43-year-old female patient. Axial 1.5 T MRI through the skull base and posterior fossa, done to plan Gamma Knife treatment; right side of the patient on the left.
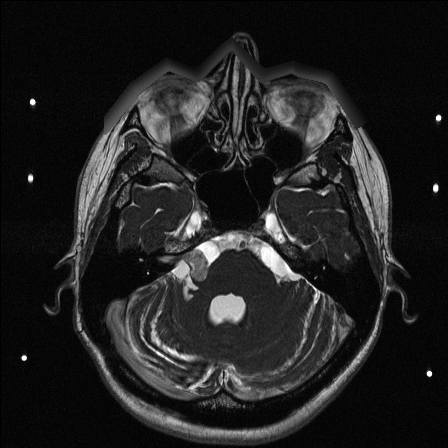
Slice 29 of 80, high-resolution T2-weighted (CISS) (1.5 mm spacing, numbered from below).
FINDINGS:
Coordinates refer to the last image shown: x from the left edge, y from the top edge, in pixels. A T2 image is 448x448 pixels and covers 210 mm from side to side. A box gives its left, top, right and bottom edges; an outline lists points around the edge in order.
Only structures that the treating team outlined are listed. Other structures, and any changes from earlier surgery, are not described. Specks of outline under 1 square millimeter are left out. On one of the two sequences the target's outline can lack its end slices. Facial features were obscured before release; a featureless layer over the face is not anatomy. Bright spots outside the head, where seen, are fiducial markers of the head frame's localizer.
Acoustic neuroma (vestibular schwannoma) on the right, outline (201, 281), (195, 280), (194, 276), (191, 274), (191, 265), (185, 262), (184, 258), (186, 255), (194, 249), (199, 250), (202, 252), (208, 263), (208, 272), (204, 279). Longest in-plane diameter 15 mm, perpendicular width 10 mm. Its signal is lower than that of CSF on this sequence.
IMPRESSION:
This level passes through the middle part of a right acoustic neuroma (vestibular schwannoma) that spans 16 mm from bottom to top.